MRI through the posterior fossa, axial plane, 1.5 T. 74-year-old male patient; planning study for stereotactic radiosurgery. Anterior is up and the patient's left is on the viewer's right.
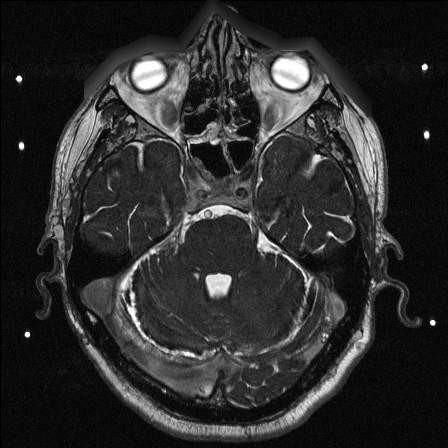
High-resolution T2-weighted (CISS) image, slice 34/80 from the bottom; slice spacing 1.5 mm.
FINDINGS:
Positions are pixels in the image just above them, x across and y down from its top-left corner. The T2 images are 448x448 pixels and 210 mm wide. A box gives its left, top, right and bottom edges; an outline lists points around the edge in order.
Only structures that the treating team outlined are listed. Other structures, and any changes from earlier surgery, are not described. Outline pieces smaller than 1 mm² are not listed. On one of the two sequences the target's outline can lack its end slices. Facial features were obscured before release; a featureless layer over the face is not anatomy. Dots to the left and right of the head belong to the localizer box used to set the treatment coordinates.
There is a right-sided vestibular schwannoma, box (x1=163 y1=241 x2=176 y2=251). It measures 6.8 x 4.1 mm on this slice (longest diameter and the width at right angles to it).
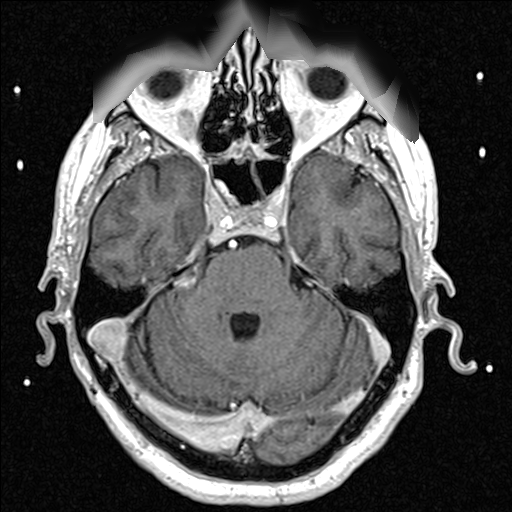
Contrast-enhanced T1-weighted 3D gradient-echo image at about the same level (slice 40 of 120).
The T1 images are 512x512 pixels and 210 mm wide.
Schwannoma, box (x1=178 y1=274 x2=197 y2=289). It measures 9 x 5.8 mm on this slice (longest diameter and the width at right angles to it). It is bright after contrast.
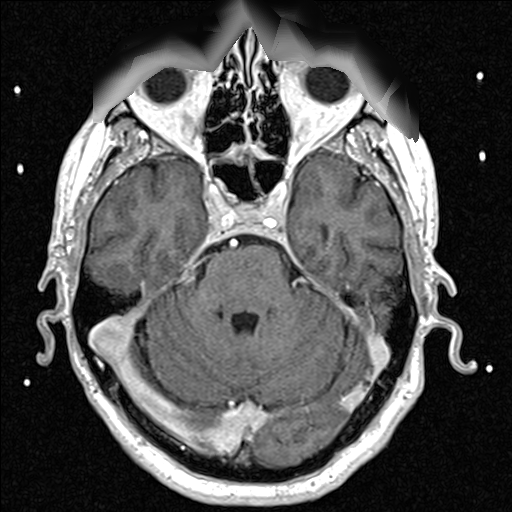
Contrast-enhanced T1-weighted 3D gradient-echo, one slice higher (41/120).
Schwannoma, box (x1=185 y1=276 x2=195 y2=285). It measures 5 x 1.9 mm on this slice (longest diameter and the width at right angles to it). It enhances and is brighter than brain. This slice clips the upper edge of the tumor.
Impression:
These levels pass through the upper part of the tumor, which is 20 mm tall in all.